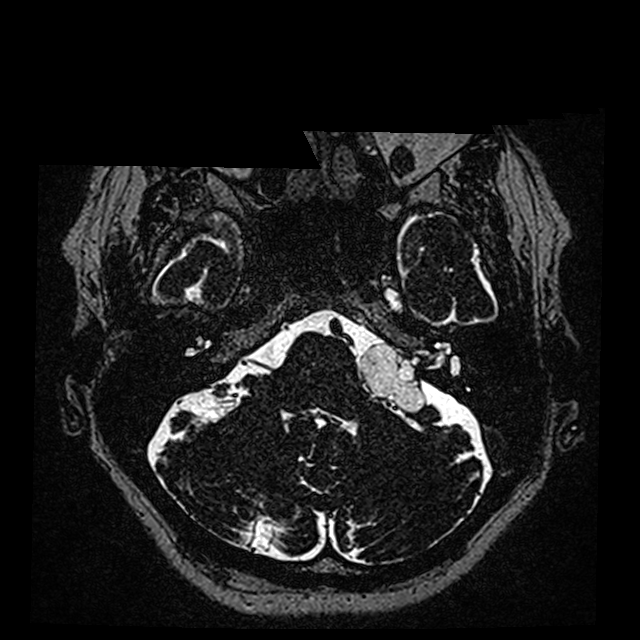
Routine MRI of the internal auditory meatuses and cerebellopontine angles, axial plane, 1.5 T, male patient. The patient's left is on the viewer's right. The plane is angled, so extents across slices are measured along the stack.
Slice 35 of 72, heavily T2-weighted (0.6 mm spacing, numbered from below).
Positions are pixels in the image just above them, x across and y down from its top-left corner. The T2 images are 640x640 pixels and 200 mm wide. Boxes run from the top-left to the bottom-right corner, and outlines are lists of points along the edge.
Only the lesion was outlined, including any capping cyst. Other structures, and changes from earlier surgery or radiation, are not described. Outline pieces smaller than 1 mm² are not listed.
Left acoustic neuroma (vestibular schwannoma): box x1=360, y1=344, x2=428, y2=414. On this slice it is 26 mm along its longest axis and 21 mm across.
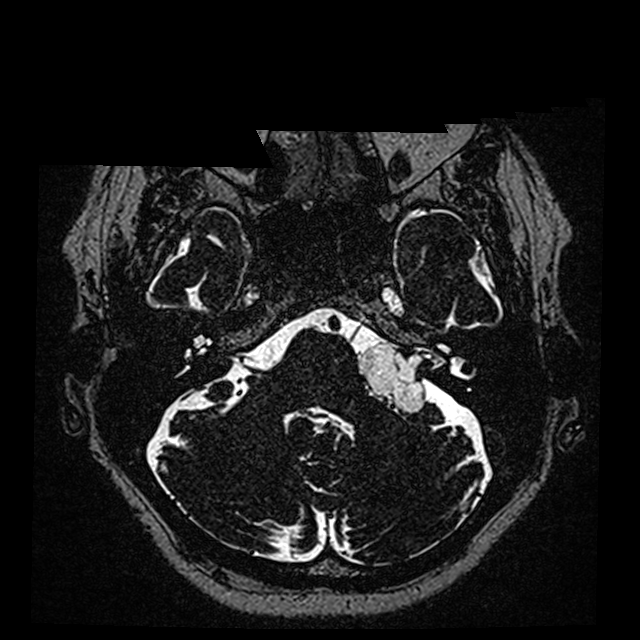
Slice 37 of 72, 1.2 mm higher.
Schwannoma, box x1=361, y1=342, x2=432, y2=414. On this slice it is 26 mm along its longest axis and 20 mm across.
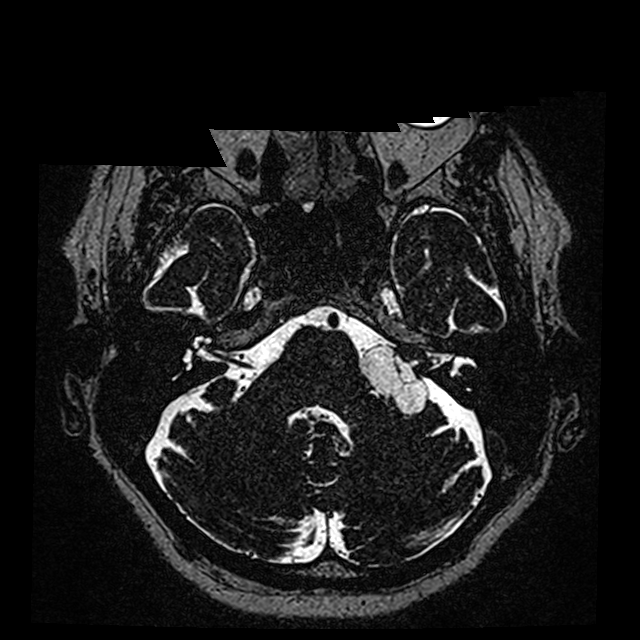
Slice 39 of 72, 1.2 mm higher.
Schwannoma, box x1=362, y1=345, x2=432, y2=418. On this slice it is 26 mm along its longest axis and 20 mm across.
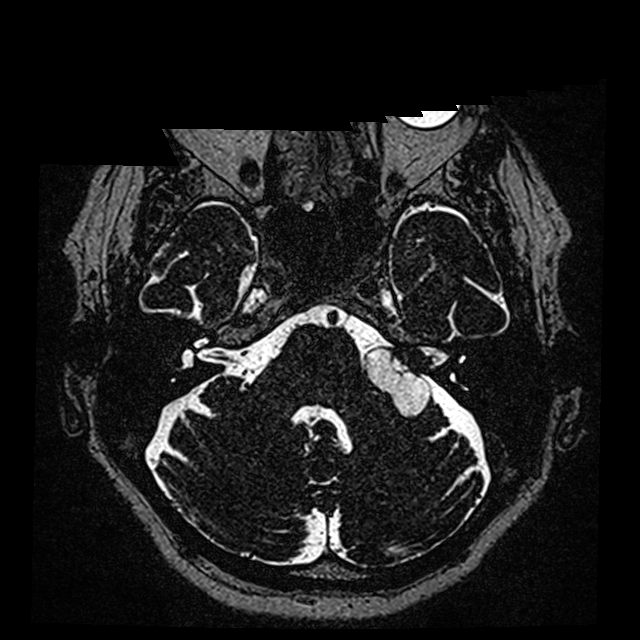
Slice 41 of 72, 1.2 mm higher.
Schwannoma, box x1=363, y1=346, x2=431, y2=419. On this slice it is 26 mm along its longest axis and 20 mm across.
The tumor is at its widest on slice 41: 26 x 20 mm. Over all slices it is 20 mm tall, with a volume of 3.9 cm³.